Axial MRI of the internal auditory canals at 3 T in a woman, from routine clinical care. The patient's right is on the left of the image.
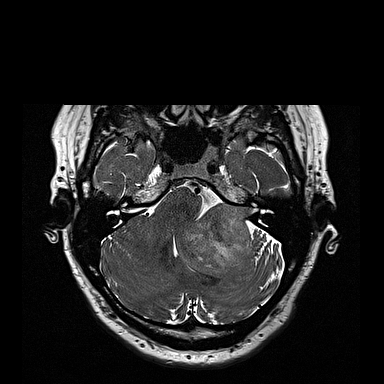
Slice 40 of 80, heavily T2-weighted (0.5 mm spacing, numbered from below).
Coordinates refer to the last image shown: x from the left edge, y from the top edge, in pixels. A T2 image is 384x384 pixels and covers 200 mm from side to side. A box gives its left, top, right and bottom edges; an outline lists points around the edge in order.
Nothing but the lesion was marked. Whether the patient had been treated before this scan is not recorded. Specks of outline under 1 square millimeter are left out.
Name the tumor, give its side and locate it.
Vestibular schwannoma on the left, outline (218 203), (200 220), (186 224), (182 231), (188 250), (198 256), (200 261), (214 268), (227 268), (242 263), (241 258), (246 258), (250 253), (251 239), (246 218), (252 209). On this slice it is 40 mm along its longest axis and 33 mm across. Its signal is lower than that of CSF on this sequence.
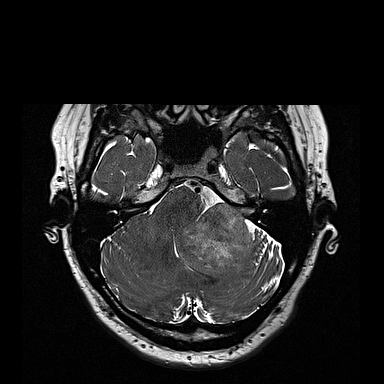
1 mm higher: slice 42/80.
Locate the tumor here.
The tumor on this image: outline (218 203), (208 208), (199 218), (186 224), (182 235), (187 250), (198 256), (203 263), (230 269), (246 255), (252 239), (246 222), (246 215), (250 213), (250 209). On this slice it is 39 mm along its longest axis and 33 mm across. Compared with the bright fluid it appears gray.
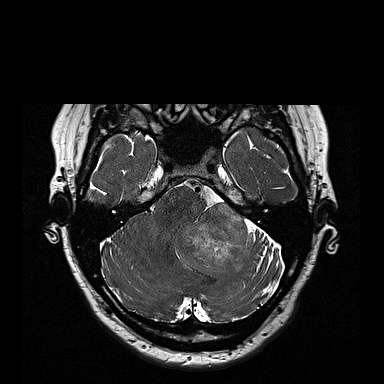
1 mm higher: slice 44/80.
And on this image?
The tumor on this image: outline (219 203), (202 213), (198 220), (182 225), (180 244), (185 251), (198 256), (206 265), (217 269), (230 269), (248 254), (248 230), (245 220), (225 203). On this slice it is 38 mm along its longest axis and 34 mm across.
These levels pass through the middle part of the tumor, which is 35 mm tall in all.